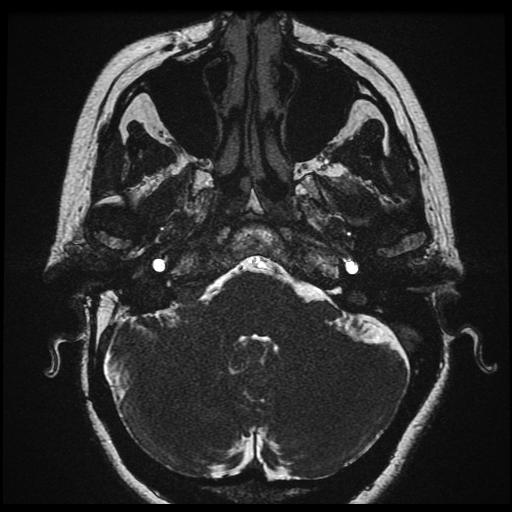
Axial MRI of the internal auditory canals at 1.5 T in a female patient, from routine clinical care. The patient's right is on the left of the image.
Slice 31 of 84, FIESTA (0.5 mm spacing, numbered from below).
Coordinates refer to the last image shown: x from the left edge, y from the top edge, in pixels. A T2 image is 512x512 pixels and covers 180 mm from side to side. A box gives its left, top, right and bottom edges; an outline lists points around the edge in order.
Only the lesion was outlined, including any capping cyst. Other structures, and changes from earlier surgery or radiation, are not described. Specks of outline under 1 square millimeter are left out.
Vestibular schwannoma on the right, box (x1=171 y1=277 x2=211 y2=305). It measures 14 x 9.6 mm on this slice (longest diameter and the width at right angles to it). It is darker than the cerebrospinal fluid.
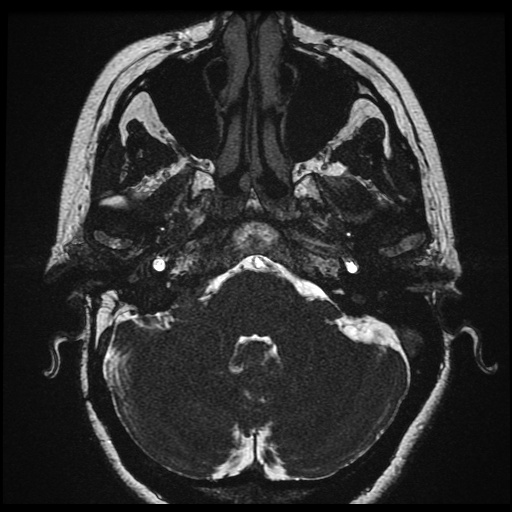
1 mm higher: slice 33/84.
Tumor: outline (209,284), (207,282), (204,282), (194,290), (189,290), (183,286), (175,285), (173,287), (173,289), (175,291), (179,292), (180,296), (174,301), (174,303), (178,306), (193,305), (200,298), (201,294), (207,289). It measures 14 x 9.1 mm on this slice (longest diameter and the width at right angles to it).
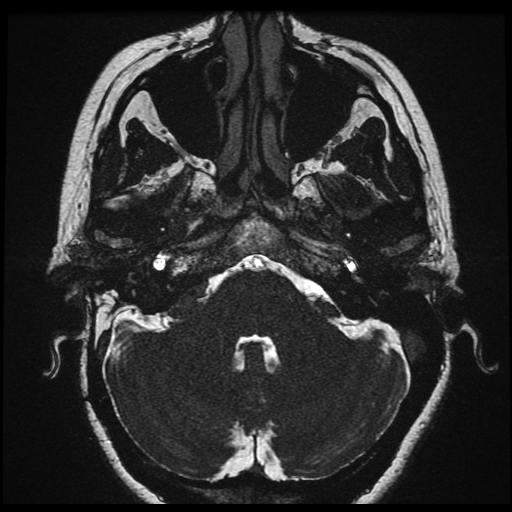
1 mm higher: slice 35/84.
Tumor: outline (209,282), (204,280), (203,282), (193,286), (187,293), (177,300), (175,304), (177,306), (194,308), (196,306), (196,300), (206,296), (204,289), (209,285). It measures 14 x 6.6 mm on this slice (longest diameter and the width at right angles to it).
These levels pass through the lower part of the tumor, which is 20 mm tall in all.